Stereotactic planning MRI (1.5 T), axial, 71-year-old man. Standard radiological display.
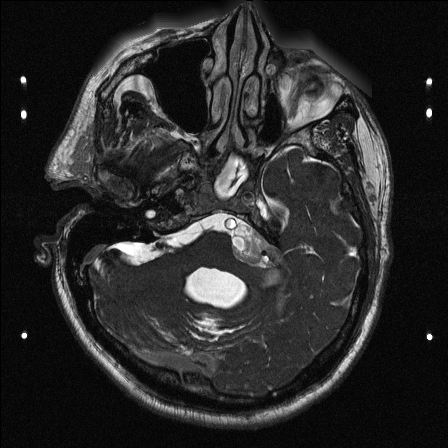
Slice 26 of 80, heavily T2-weighted 3D CISS (1.5 mm spacing, numbered from below).
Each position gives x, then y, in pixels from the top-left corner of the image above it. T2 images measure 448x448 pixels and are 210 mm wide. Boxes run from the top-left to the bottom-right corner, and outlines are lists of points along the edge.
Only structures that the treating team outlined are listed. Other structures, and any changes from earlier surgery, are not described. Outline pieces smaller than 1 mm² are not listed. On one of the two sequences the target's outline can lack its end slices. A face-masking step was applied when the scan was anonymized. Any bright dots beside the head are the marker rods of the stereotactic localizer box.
Vestibular schwannoma (acoustic neuroma) on the left, outline (x=277, y=258), (x=274, y=261), (x=263, y=264), (x=251, y=265), (x=241, y=261), (x=232, y=251), (x=232, y=241), (x=234, y=233), (x=238, y=228), (x=247, y=225), (x=257, y=230), (x=269, y=243), (x=274, y=246), (x=277, y=252). It measures 23 x 17 mm on this slice (longest diameter and the width at right angles to it).
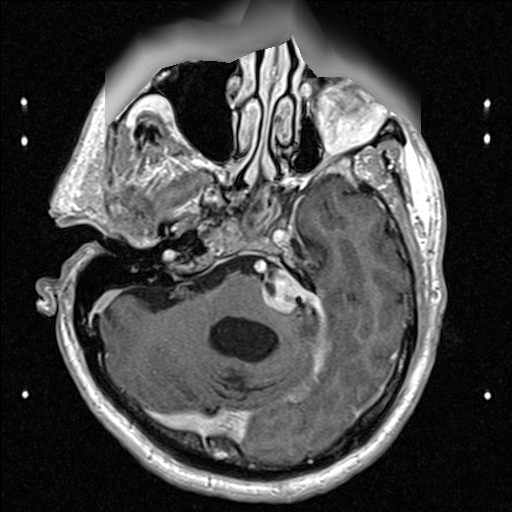
The matching T1-weighted with contrast slice (33 of 120).
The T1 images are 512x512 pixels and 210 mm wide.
Tumor: outline (x=314, y=306), (x=311, y=310), (x=301, y=313), (x=285, y=313), (x=272, y=309), (x=262, y=298), (x=264, y=278), (x=269, y=271), (x=281, y=267), (x=285, y=271), (x=292, y=273), (x=303, y=288), (x=311, y=292), (x=314, y=298). It measures 24 x 16 mm on this slice (longest diameter and the width at right angles to it). It enhances unevenly, with darker areas inside.
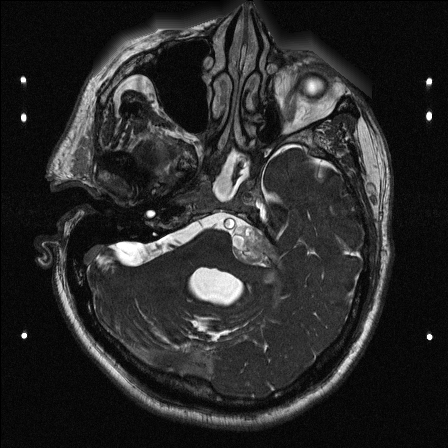
Slice 27 of 80, heavily T2-weighted 3D CISS.
Tumor: outline (x=274, y=255), (x=271, y=258), (x=263, y=259), (x=254, y=265), (x=245, y=264), (x=234, y=256), (x=232, y=249), (x=234, y=233), (x=244, y=226), (x=253, y=228), (x=274, y=247). It measures 21 x 17 mm on this slice (longest diameter and the width at right angles to it).
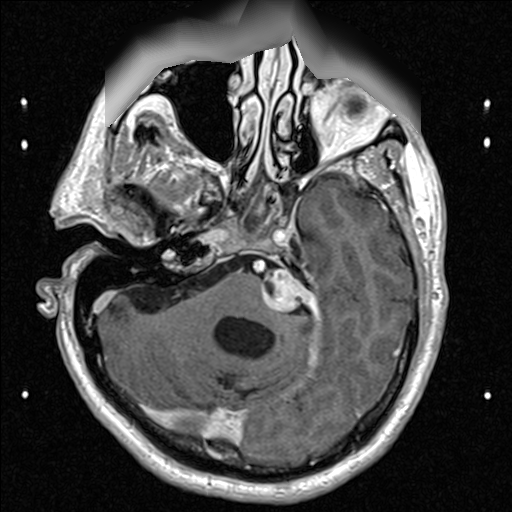
The matching T1-weighted with contrast slice (34 of 120).
Tumor: outline (x=263, y=278), (x=275, y=269), (x=287, y=271), (x=311, y=294), (x=310, y=303), (x=298, y=307), (x=287, y=314), (x=274, y=311), (x=266, y=305), (x=262, y=296). It measures 22 x 17 mm on this slice (longest diameter and the width at right angles to it).
These levels pass through the upper part of the tumor, which is 27 mm tall in all.